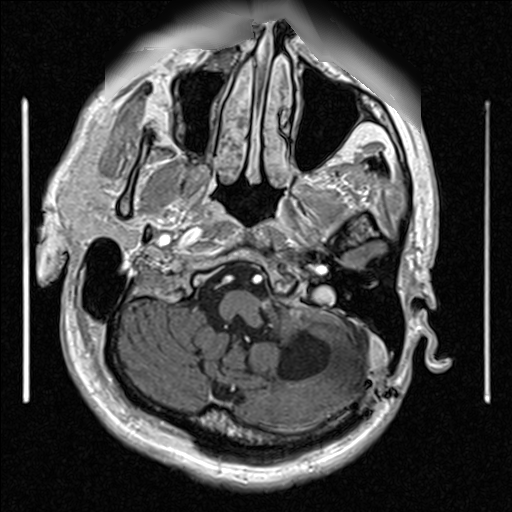
Stereotactic planning MRI (1.5 T), axial, 71-year-old man. Standard radiological display.
Contrast-enhanced T1-weighted 3D gradient-echo image, slice 22/120 from the bottom; slice spacing 1.5 mm.
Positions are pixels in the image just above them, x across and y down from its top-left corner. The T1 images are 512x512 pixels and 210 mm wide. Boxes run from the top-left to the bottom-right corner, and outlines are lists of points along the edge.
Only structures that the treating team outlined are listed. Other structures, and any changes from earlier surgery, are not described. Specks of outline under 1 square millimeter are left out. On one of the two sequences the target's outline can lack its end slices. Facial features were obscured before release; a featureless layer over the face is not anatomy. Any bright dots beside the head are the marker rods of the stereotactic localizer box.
On the patient's left side there is a vestibular schwannoma: box left=289, top=282, right=306, bottom=320. Longest in-plane diameter 16 mm, perpendicular width 6.4 mm. The lesion enhances. This is the lowest slice with a tumor outline.
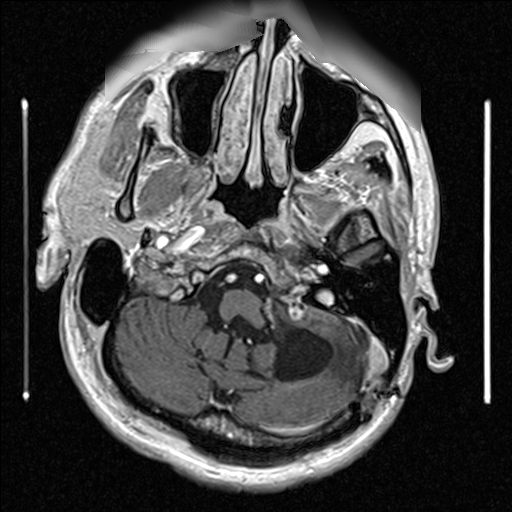
Contrast-enhanced T1-weighted 3D gradient-echo, one slice higher (23/120).
Tumor: box left=280, top=285, right=308, bottom=320. Longest in-plane diameter 15 mm, perpendicular width 11 mm. It enhances unevenly, with darker areas inside.
These levels pass through the lower part of a left vestibular schwannoma that spans 27 mm from bottom to top.